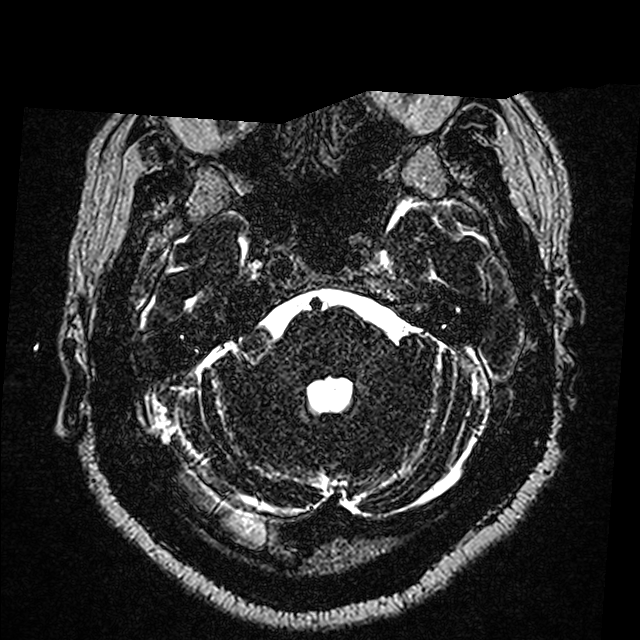
Routine MRI of the internal auditory meatuses and cerebellopontine angles, axial plane, 1.5 T, male patient. The patient's left is on the viewer's right.
High-resolution T2-weighted (SPACE), slice 44 of 72 (counted upward, 0.6 mm apart).
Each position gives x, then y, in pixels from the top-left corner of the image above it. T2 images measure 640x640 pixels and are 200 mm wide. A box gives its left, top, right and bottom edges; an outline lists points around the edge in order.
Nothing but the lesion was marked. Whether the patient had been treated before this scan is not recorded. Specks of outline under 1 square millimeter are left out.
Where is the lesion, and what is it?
Vestibular schwannoma on the right, box {"left": 242, "top": 328, "right": 273, "bottom": 360}. It measures 11 x 8.5 mm on this slice (longest diameter and the width at right angles to it). Its signal is lower than that of CSF on this sequence.
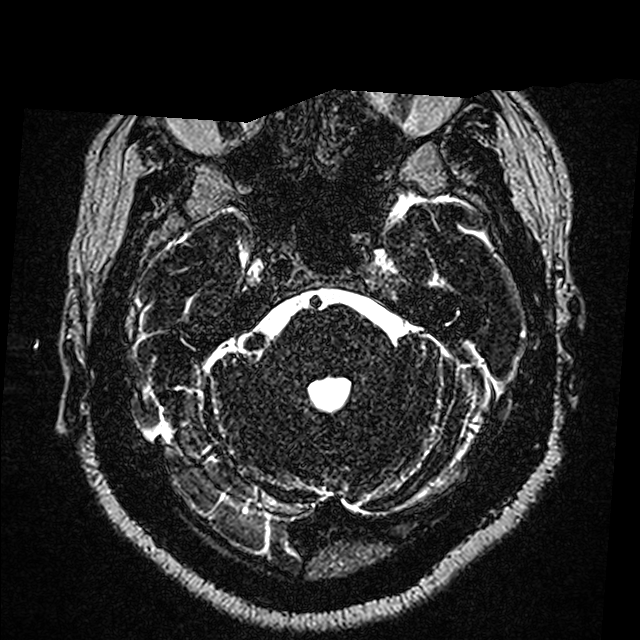
1.2 mm higher: slice 46/72.
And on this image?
Schwannoma, box {"left": 244, "top": 334, "right": 264, "bottom": 350}. It measures 7.5 x 5.1 mm on this slice (longest diameter and the width at right angles to it).
These levels pass through the upper part of a right vestibular schwannoma that spans 11 mm from bottom to top.